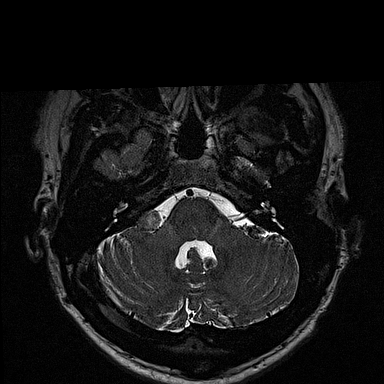
Axial 3 T MRI through the temporal bones and posterior fossa of a man; standard radiological display.
T2-weighted 3D SPACE image, slice 28/72 from the bottom; slice spacing 0.5 mm.
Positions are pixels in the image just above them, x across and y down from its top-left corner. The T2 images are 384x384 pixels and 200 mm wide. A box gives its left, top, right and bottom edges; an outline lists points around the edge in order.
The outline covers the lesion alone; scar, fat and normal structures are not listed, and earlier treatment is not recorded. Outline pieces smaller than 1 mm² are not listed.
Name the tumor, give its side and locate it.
On the patient's right side there is a vestibular schwannoma (acoustic neuroma): 2 parts, outline [156, 209], [151, 209], [151, 210], [145, 211], [141, 214], [141, 216], [136, 224], [136, 227], [139, 230], [152, 231], [158, 227], [158, 225], [160, 224], [160, 215], [159, 215], [159, 212]; box left=128, top=210, right=137, bottom=218. It is darker than the cerebrospinal fluid.
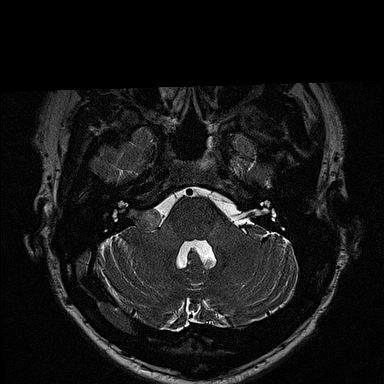
Slice 30 of 72.
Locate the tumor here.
Tumor: outline [127, 213], [127, 216], [132, 220], [134, 226], [139, 231], [144, 233], [155, 232], [161, 224], [161, 213], [155, 209], [145, 211], [130, 209], [130, 211]. Longest in-plane diameter 18 mm, perpendicular width 14 mm.
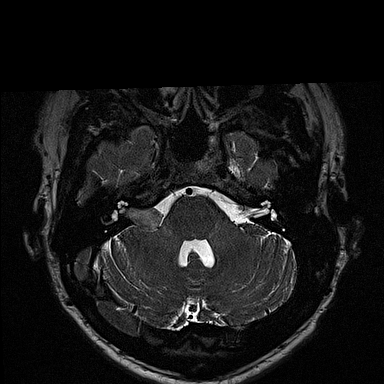
Slice 32 of 72.
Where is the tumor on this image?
Tumor: outline [125, 213], [127, 218], [130, 221], [132, 221], [132, 223], [138, 225], [139, 227], [145, 230], [150, 230], [150, 231], [155, 230], [160, 225], [160, 222], [163, 218], [163, 214], [158, 209], [154, 207], [150, 207], [145, 210], [129, 207]. Longest in-plane diameter 20 mm, perpendicular width 13 mm. Its signal is lower than that of CSF on this sequence.
These levels pass through the middle part of a right vestibular schwannoma (acoustic neuroma) that spans 12 mm from bottom to top.